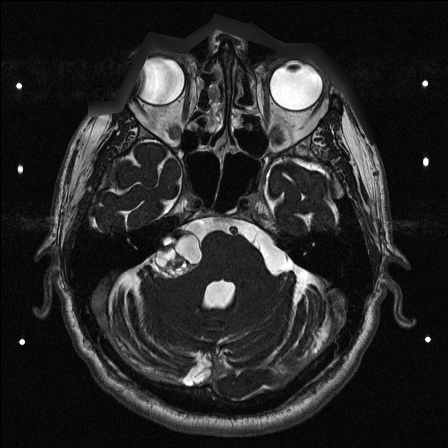
Axial MRI of the head at 1.5 T in a 70-year-old male patient, acquired for Gamma Knife radiosurgery planning. The patient's right is on the left of the image.
Slice 31 of 80, heavily T2-weighted 3D CISS (1.5 mm spacing, numbered from below).
FINDINGS:
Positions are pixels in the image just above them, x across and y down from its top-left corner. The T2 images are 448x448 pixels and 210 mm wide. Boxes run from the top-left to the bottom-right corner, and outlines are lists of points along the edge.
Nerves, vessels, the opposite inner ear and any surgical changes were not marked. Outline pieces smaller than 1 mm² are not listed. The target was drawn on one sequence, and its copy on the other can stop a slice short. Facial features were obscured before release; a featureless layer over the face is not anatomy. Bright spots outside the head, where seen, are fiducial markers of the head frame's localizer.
Right vestibular schwannoma (acoustic neuroma): box left=155, top=229, right=201, bottom=278. It measures 25 x 21 mm on this slice (longest diameter and the width at right angles to it).
IMPRESSION:
This level passes through the middle part of a right vestibular schwannoma (acoustic neuroma) that spans 28 mm from bottom to top.